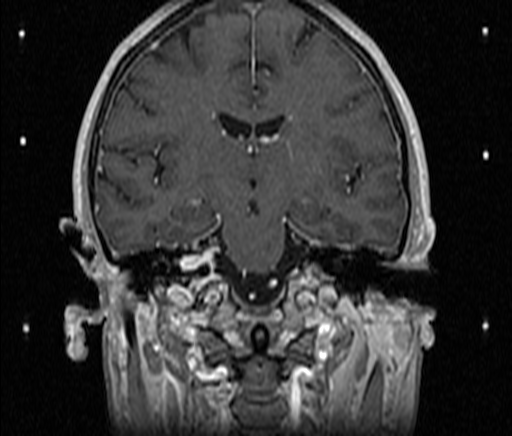
54-year-old female patient. Coronal views rebuilt from the axial 3D planning MRI (1.5 T), patient's right on the left.
Contrast-enhanced T1-weighted 3D gradient-echo, coronal plane 1 of 3, front to back.
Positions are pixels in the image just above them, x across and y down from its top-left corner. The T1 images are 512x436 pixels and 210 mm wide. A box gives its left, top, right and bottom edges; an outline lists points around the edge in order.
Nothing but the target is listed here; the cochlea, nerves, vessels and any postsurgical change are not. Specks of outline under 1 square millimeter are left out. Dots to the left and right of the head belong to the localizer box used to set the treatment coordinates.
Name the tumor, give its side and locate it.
Vestibular schwannoma on the right, box x1=179, y1=249, x2=216, y2=270. It measures 15 mm from side to side and 8.6 mm from top to bottom in this plane. It enhances and is brighter than brain.
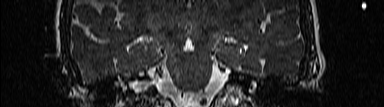
The same plane, high-resolution T2-weighted.
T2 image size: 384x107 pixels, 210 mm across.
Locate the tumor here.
Tumor: box x1=133, y1=76, x2=161, y2=92. It measures 15 mm from side to side and 8.8 mm from top to bottom in this plane.
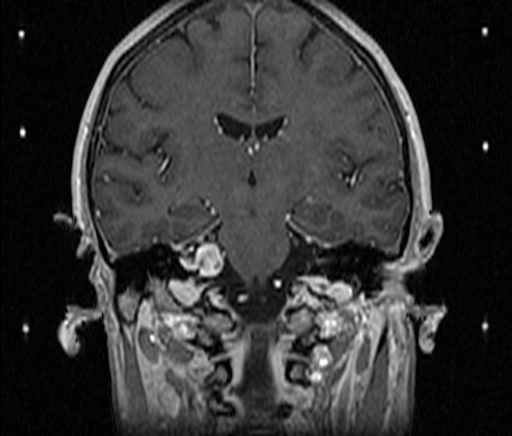
Contrast-enhanced T1-weighted 3D gradient-echo, coronal plane 2 of 3, front to back.
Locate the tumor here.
Tumor: box x1=179, y1=244, x2=224, y2=277. It measures 18 mm from side to side and 14 mm from top to bottom in this plane. It is bright after contrast.
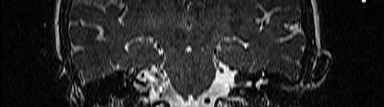
The same plane, high-resolution T2-weighted.
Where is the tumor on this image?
Tumor: box x1=133, y1=72, x2=167, y2=96. It measures 19 mm from side to side and 13 mm from top to bottom in this plane.
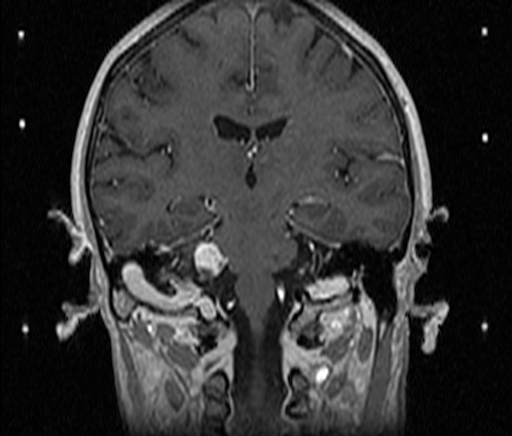
Contrast-enhanced T1-weighted 3D gradient-echo, coronal plane 3 of 3, front to back.
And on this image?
Tumor: box x1=193, y1=243, x2=225, y2=278. It measures 13 mm from side to side and 14 mm from top to bottom in this plane. The enhancement is patchy, and part of the lesion stays darker.
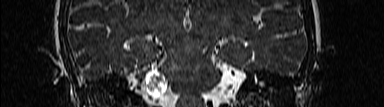
The same plane, high-resolution T2-weighted.
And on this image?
Tumor: box x1=144, y1=71, x2=168, y2=97. It measures 13 mm from side to side and 14 mm from top to bottom in this plane.
From the outlines on all axial T1 slices, the tumor spans 19 mm from side to side, 15 mm from front to back and 16 mm from bottom to top; its volume is 1.5 cm³.